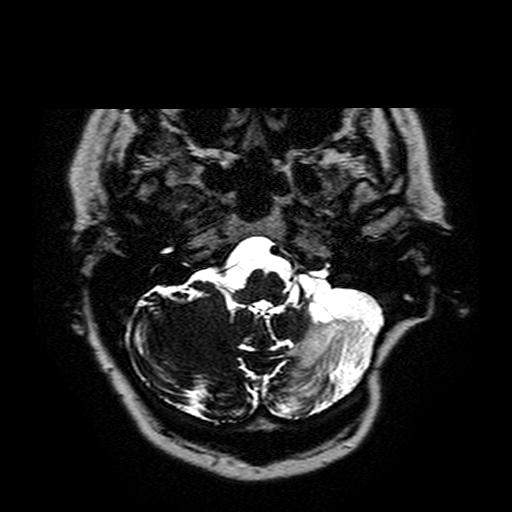
Routine clinical MRI of the inner ear region (axial, 1.5 T), woman; right side of the patient on the left.
Slice 26 of 72, high-resolution T2-weighted (DRIVE) (0.6 mm spacing, numbered from below).
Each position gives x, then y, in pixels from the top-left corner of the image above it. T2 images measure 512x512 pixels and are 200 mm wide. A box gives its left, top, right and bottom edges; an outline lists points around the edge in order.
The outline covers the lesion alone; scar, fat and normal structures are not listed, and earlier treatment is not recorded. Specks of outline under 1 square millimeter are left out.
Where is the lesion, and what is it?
On the patient's left side there is a vestibular schwannoma: box (x1=294 y1=269 x2=309 y2=275). On this slice it is 5.9 mm along its longest axis and 2.8 mm across.
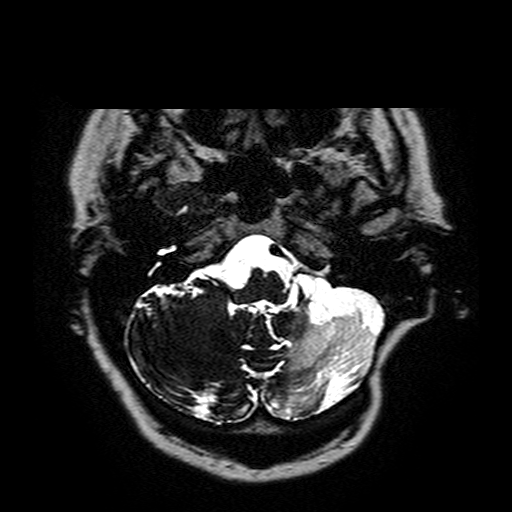
Slice 28 of 72, 1.2 mm higher.
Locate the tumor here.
Tumor: box (x1=297 y1=269 x2=314 y2=276). On this slice it is 7 mm along its longest axis and 2.7 mm across.
These levels pass through the lower part of the tumor, which is 19 mm tall in all.